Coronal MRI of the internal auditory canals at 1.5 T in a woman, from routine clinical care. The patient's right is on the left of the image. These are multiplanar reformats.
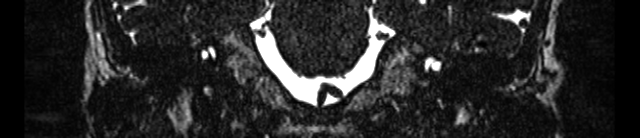
Thin-slice T2-weighted, slice 27 of 69 (counted from the front, 0.4 mm apart).
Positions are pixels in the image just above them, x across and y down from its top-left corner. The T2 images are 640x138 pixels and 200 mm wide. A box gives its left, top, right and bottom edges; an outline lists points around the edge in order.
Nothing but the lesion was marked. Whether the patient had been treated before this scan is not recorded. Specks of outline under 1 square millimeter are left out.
On the patient's left side there is an acoustic neuroma (vestibular schwannoma): box x1=408, y1=44, x2=424, y2=56. On this slice it is 5.2 mm along its longest axis and 4.4 mm across.
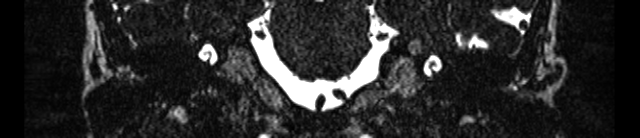
1.2 mm further back: slice 30/69.
Tumor: outline (x=405, y=46), (x=406, y=52), (x=408, y=52), (x=409, y=56), (x=431, y=57), (x=431, y=53), (x=433, y=51), (x=432, y=47), (x=427, y=45), (x=424, y=40), (x=421, y=40), (x=419, y=38), (x=413, y=39), (x=407, y=46). On this slice it is 8.8 mm along its longest axis and 6 mm across. Compared with the bright fluid it appears gray.
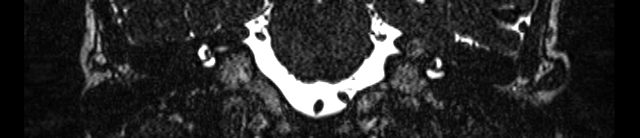
1.2 mm further back: slice 33/69.
Tumor: outline (x=403, y=47), (x=404, y=52), (x=406, y=54), (x=406, y=57), (x=408, y=57), (x=411, y=60), (x=431, y=59), (x=436, y=54), (x=436, y=50), (x=435, y=50), (x=434, y=45), (x=422, y=40), (x=421, y=38), (x=413, y=38), (x=413, y=39), (x=409, y=40), (x=407, y=45), (x=405, y=45). On this slice it is 11 mm along its longest axis and 9 mm across. Compared with the bright fluid it appears gray.
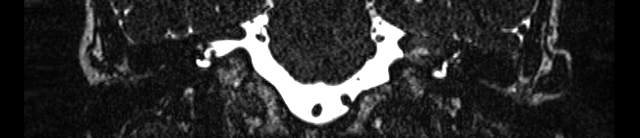
1.2 mm further back: slice 36/69.
Tumor: outline (x=403, y=46), (x=403, y=51), (x=405, y=53), (x=406, y=60), (x=408, y=60), (x=409, y=63), (x=413, y=65), (x=433, y=66), (x=439, y=63), (x=441, y=59), (x=440, y=47), (x=434, y=42), (x=434, y=40), (x=431, y=40), (x=429, y=38), (x=412, y=38). On this slice it is 12 mm along its longest axis and 9.5 mm across.
These levels pass through the front part of the tumor, which measures 9.8 mm from front to back in all.